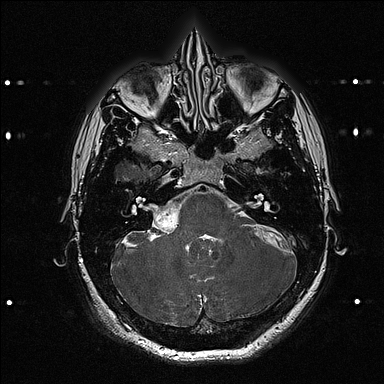
39-year-old woman. Axial 1.5 T MRI through the skull base and posterior fossa, done to plan Gamma Knife treatment; right side of the patient on the left.
Thin-slice T2-weighted TSE image, slice 17/40 from the bottom; slice spacing 1.5 mm.
FINDINGS:
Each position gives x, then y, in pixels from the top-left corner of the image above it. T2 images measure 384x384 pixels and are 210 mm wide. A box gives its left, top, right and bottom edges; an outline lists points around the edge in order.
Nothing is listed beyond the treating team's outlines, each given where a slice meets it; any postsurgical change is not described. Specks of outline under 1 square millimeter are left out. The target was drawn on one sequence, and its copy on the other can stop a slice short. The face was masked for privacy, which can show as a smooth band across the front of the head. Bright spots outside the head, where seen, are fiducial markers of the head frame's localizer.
On the patient's right side there is a vestibular schwannoma: box {"x1": 154, "y1": 202, "x2": 179, "y2": 233}. It measures 18 x 15 mm on this slice (longest diameter and the width at right angles to it).
Right cochlea: box {"x1": 136, "y1": 196, "x2": 146, "y2": 203}.
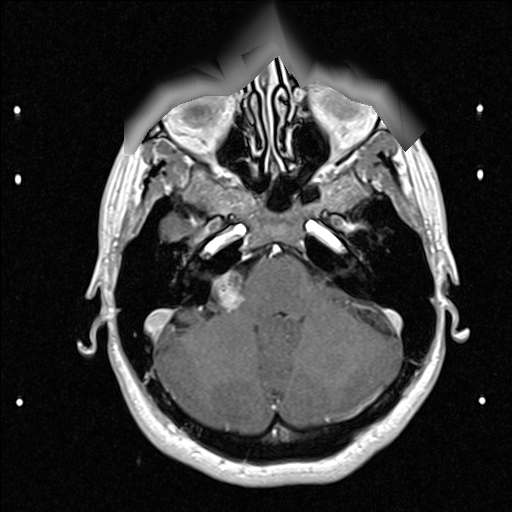
Nearly the same level, post-gadolinium T1-weighted, slice 36/120.
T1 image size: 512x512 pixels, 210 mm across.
The tumor on this image: box {"x1": 212, "y1": 270, "x2": 245, "y2": 310}. It measures 17 x 14 mm on this slice (longest diameter and the width at right angles to it). The enhancement is patchy, and part of the lesion stays darker.
Right cochlea: box {"x1": 186, "y1": 263, "x2": 201, "y2": 273}.
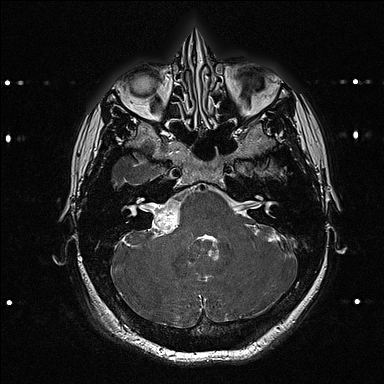
Next slice up, thin-slice T2-weighted TSE (18 of 40).
The tumor on this image: box {"x1": 154, "y1": 199, "x2": 181, "y2": 234}. It measures 19 x 16 mm on this slice (longest diameter and the width at right angles to it).
Right cochlea: box {"x1": 136, "y1": 197, "x2": 145, "y2": 204}.
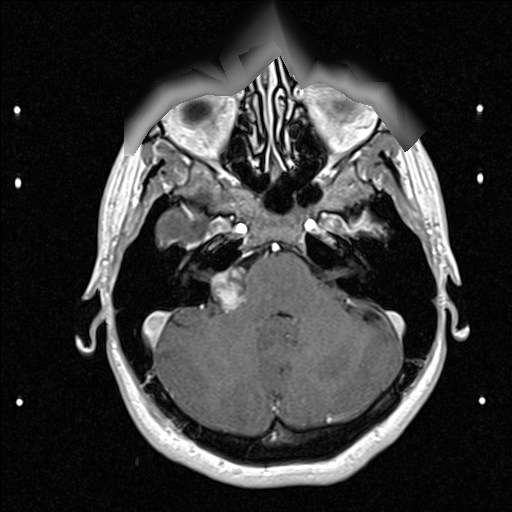
Nearly the same level, post-gadolinium T1-weighted, slice 37/120.
The tumor on this image: box {"x1": 211, "y1": 265, "x2": 247, "y2": 311}. It measures 19 x 16 mm on this slice (longest diameter and the width at right angles to it). It enhances unevenly, with darker areas inside.
Right cochlea: box {"x1": 188, "y1": 262, "x2": 200, "y2": 271}.
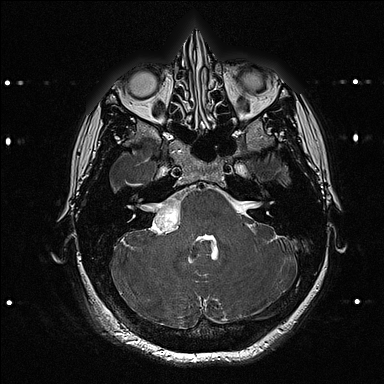
Next slice up, thin-slice T2-weighted TSE (19 of 40).
The tumor on this image: box {"x1": 154, "y1": 198, "x2": 182, "y2": 234}. It measures 20 x 15 mm on this slice (longest diameter and the width at right angles to it).
Right cochlea: box {"x1": 139, "y1": 199, "x2": 143, "y2": 202}.
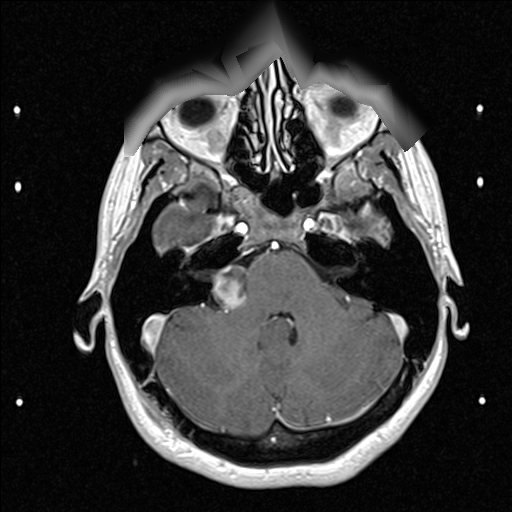
Nearly the same level, post-gadolinium T1-weighted, slice 38/120.
The tumor on this image: box {"x1": 211, "y1": 264, "x2": 249, "y2": 311}. It measures 20 x 16 mm on this slice (longest diameter and the width at right angles to it). Enhancement is heterogeneous, with some poorly enhancing parts.
Right cochlea: box {"x1": 190, "y1": 264, "x2": 198, "y2": 270}.
Impression:
These levels pass through the middle part of a right vestibular schwannoma that spans 27 mm from bottom to top.
The shortest distance from the tumor to the cochlea, over all slices, is 6.6 mm.